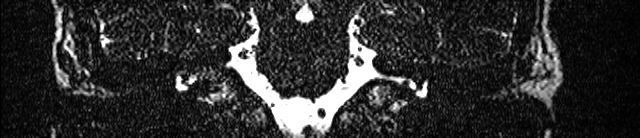
Coronal MRI of the internal auditory canals at 1.5 T in a man, from routine clinical care. The patient's right is on the left of the image. These are multiplanar reformats.
T2-weighted, slice 59 of 136 (counted from the front, 0.4 mm apart).
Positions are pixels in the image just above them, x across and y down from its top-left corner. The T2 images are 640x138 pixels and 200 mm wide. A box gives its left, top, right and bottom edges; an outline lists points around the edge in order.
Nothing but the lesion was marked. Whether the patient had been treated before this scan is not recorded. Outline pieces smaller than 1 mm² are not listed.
Right acoustic neuroma (vestibular schwannoma): box [195, 68, 222, 81]. Longest in-plane diameter 8.5 mm, perpendicular width 4.4 mm.
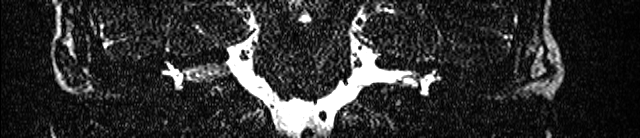
1.2 mm further back: slice 62/136.
Schwannoma, outline (191, 69), (191, 71), (193, 71), (195, 73), (196, 79), (198, 80), (198, 82), (218, 82), (218, 81), (221, 81), (224, 77), (231, 74), (230, 67), (228, 65), (226, 65), (225, 63), (208, 63), (206, 65), (194, 66). Longest in-plane diameter 13 mm, perpendicular width 6.9 mm. It is darker than the cerebrospinal fluid.
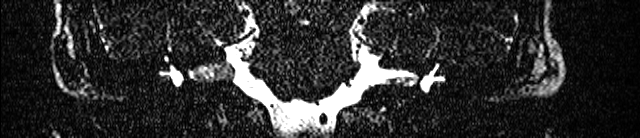
1.2 mm further back: slice 65/136.
Schwannoma, outline (235, 73), (234, 66), (228, 63), (227, 61), (221, 61), (219, 63), (207, 63), (205, 65), (196, 65), (196, 67), (192, 69), (192, 71), (196, 73), (197, 80), (199, 82), (225, 82), (229, 79), (232, 80), (233, 75). Longest in-plane diameter 14 mm, perpendicular width 7.3 mm. It is darker than the cerebrospinal fluid.
Largest coronal size 14 x 7.3 mm, anteroposterior extent 11 mm, volume 0.49 cm³ (from the outlines on all slices).